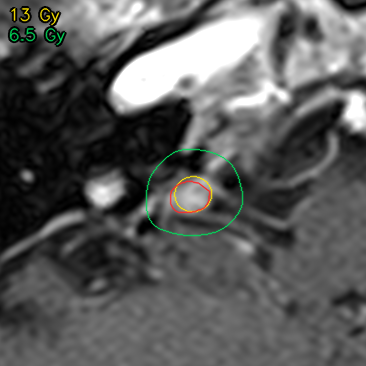
Gamma Knife treatment plan for a 73-year-old man, shown on enlarged axial MRI (50 mm across). The patient's right is on the left of the image.
Contrast-enhanced T1-weighted 3D gradient-echo, lower part of the target.
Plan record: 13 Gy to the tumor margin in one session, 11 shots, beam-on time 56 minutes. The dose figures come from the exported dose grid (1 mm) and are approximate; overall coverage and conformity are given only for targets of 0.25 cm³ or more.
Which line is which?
The red line is the outline of the target, a right vestibular schwannoma (acoustic neuroma). The yellow line is the prescription isodose, 13 Gy, and the green line is half of it, 6.5 Gy. On this slice about 88% of the target is inside the prescription isodose.
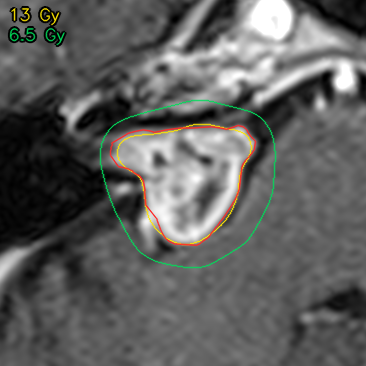
Level of the largest cross-section, contrast-enhanced T1-weighted 3D gradient-echo.
On this slice about 95% of the target is inside the prescription isodose.
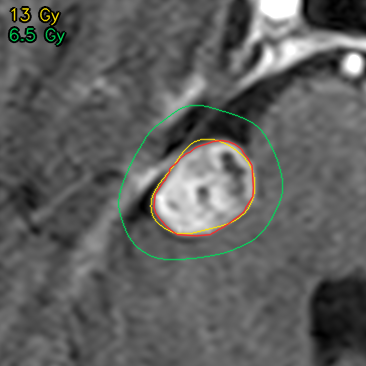
Upper level, contrast-enhanced T1-weighted 3D gradient-echo.
On this slice about 97% of the target is inside the prescription isodose.
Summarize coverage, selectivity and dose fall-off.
Target 2.3 cm³; prescription isodose volume 2.3 cm³; coverage ~94%; selectivity ~0.92; Paddick conformity index ~0.86; gradient index ~2.6; maximum dose ~27 Gy (prescription at the 47% isodose).